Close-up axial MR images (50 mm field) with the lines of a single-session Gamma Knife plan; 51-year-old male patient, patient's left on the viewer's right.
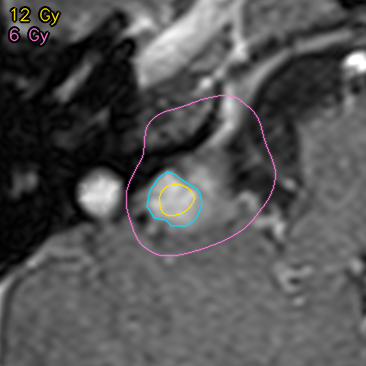
Contrast-enhanced T1-weighted 3D gradient-echo, lower part of the target.
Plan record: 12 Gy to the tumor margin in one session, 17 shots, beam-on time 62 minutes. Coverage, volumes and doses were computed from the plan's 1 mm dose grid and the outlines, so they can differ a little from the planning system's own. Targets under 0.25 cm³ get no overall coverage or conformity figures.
The cyan line is the outline of the target, a right vestibular schwannoma. The yellow line is the prescription isodose, 12 Gy, and the pink line is half of it, 6 Gy. On this slice about 44% of the target is inside the prescription isodose, and the rest lies outside it.
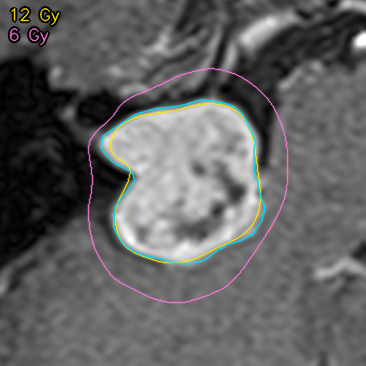
Level of the largest cross-section, contrast-enhanced T1-weighted 3D gradient-echo.
The prescription line covers about 95% of the target on this slice.
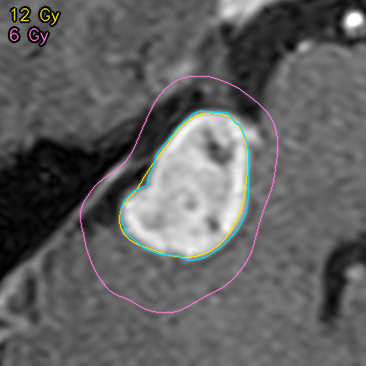
Upper level, contrast-enhanced T1-weighted 3D gradient-echo.
The prescription line covers about 95% of the target on this slice.
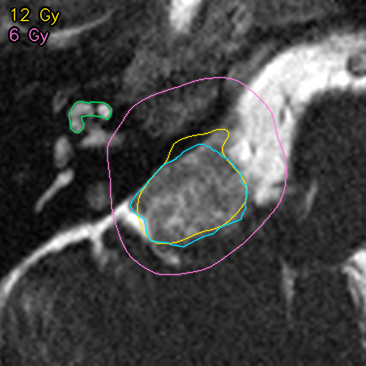
Heavily T2-weighted 3D CISS, level of the cochlea.
Green: the right cochlea. The prescription line covers about 94% of the target on this slice. The cochlea lies outside the 6 Gy line on this slice.
Target 4.0 cm³; prescription isodose volume 3.9 cm³; coverage ~94%; selectivity ~0.96; Paddick conformity index ~0.90; gradient index ~2.6; maximum dose ~25 Gy (prescription at the 48% isodose).
Whole-cochlea dose: mean ~3 Gy, maximum ~4.4 Gy.